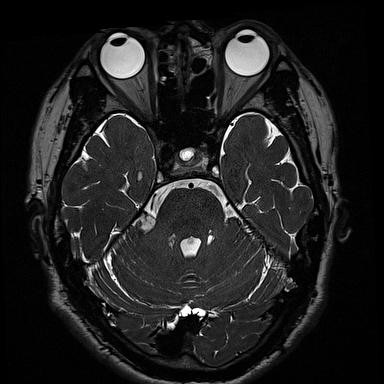
Routine clinical MRI of the inner ear region (axial, 3 T), man; right side of the patient on the left.
T2-weighted 3D SPACE image, slice 52/60 from the bottom; slice spacing 0.5 mm.
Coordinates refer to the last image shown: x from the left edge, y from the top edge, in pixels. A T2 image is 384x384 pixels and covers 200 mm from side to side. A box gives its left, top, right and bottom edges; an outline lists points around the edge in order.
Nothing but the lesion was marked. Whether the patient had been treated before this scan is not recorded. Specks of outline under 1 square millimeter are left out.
On the patient's right side there is a vestibular schwannoma (acoustic neuroma): box [140, 215, 157, 231]. It measures 9.7 x 7.9 mm on this slice (longest diameter and the width at right angles to it). Its signal is lower than that of CSF on this sequence.
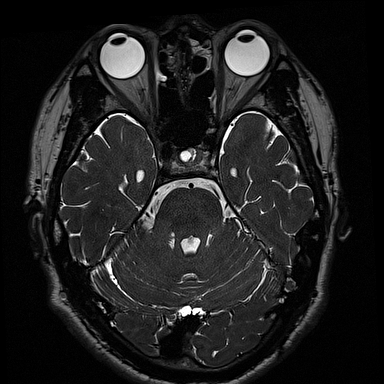
1 mm higher: slice 54/60.
The tumor on this image: box [142, 217, 154, 230]. It measures 7.7 x 7.1 mm on this slice (longest diameter and the width at right angles to it).
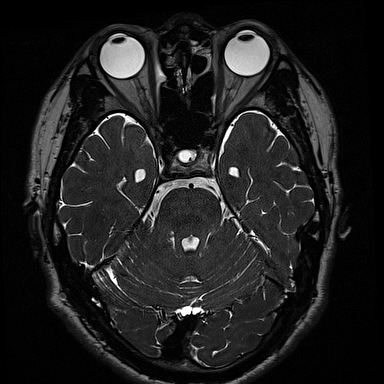
1 mm higher: slice 56/60.
The tumor on this image: box [146, 220, 151, 227]. It measures 4.1 x 3.3 mm on this slice (longest diameter and the width at right angles to it). The tumor's outline ends on this slice.
These levels pass through the upper part of a right vestibular schwannoma (acoustic neuroma) that spans 20 mm from bottom to top.